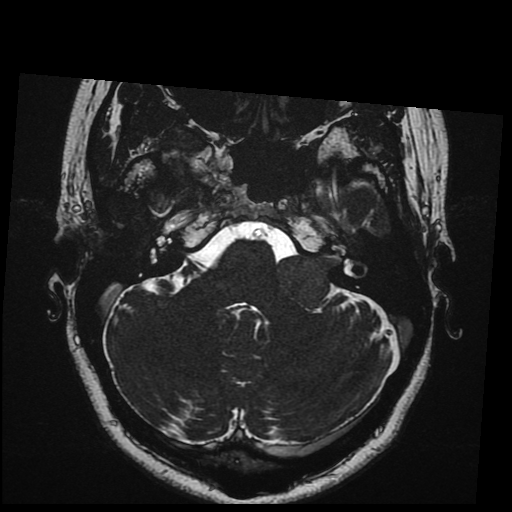
Axial 1.5 T MRI through the temporal bones and posterior fossa of a female patient; standard radiological display.
Slice 34 of 68, high-resolution T2-weighted (FIESTA) (0.5 mm spacing, numbered from below).
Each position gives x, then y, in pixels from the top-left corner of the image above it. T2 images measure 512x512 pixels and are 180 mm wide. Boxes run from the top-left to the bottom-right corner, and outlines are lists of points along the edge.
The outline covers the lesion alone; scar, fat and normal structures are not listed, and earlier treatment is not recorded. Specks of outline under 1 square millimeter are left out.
There is a left-sided vestibular schwannoma (acoustic neuroma), box [276, 254, 341, 309]. It measures 24 x 21 mm on this slice (longest diameter and the width at right angles to it). Compared with the bright fluid it appears gray.
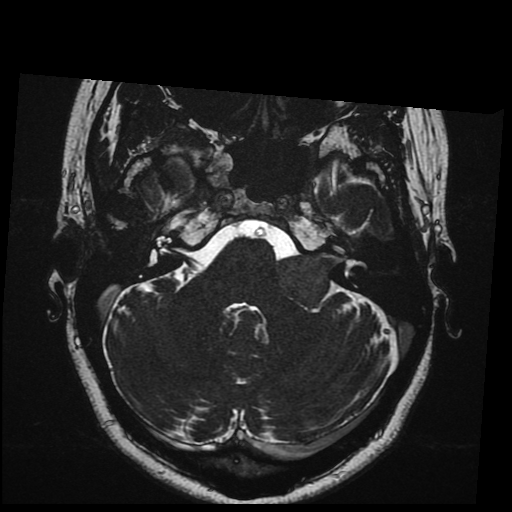
Slice 36 of 68.
Tumor: box [275, 252, 337, 308]. It measures 23 x 21 mm on this slice (longest diameter and the width at right angles to it).
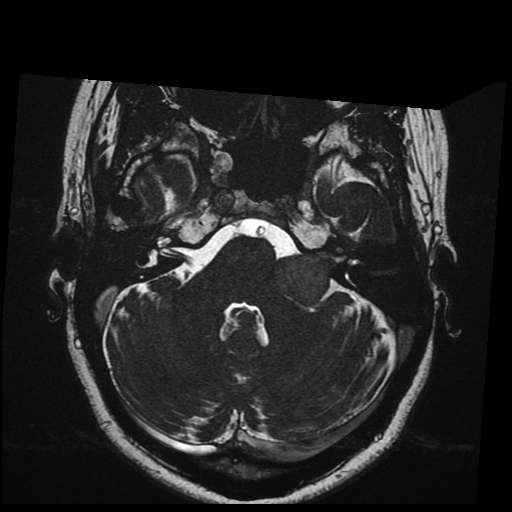
Slice 38 of 68.
Tumor: box [274, 252, 336, 306]. It measures 23 x 20 mm on this slice (longest diameter and the width at right angles to it).
Largest axial size 24 x 21 mm, craniocaudal extent 20 mm, volume 4.0 cm³ (from the T2 outlines on all slices).